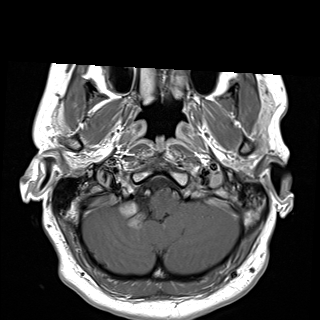
Routine clinical MRI of the inner ear region (axial, 3 T), female patient; right side of the patient on the left.
Contrast-enhanced T1-weighted image, slice 2/15 from the bottom; slice spacing 3.1 mm.
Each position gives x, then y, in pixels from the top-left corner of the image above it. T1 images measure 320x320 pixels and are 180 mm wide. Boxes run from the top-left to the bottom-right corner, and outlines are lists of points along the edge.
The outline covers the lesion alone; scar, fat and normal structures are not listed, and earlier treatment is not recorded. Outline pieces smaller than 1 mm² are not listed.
Acoustic neuroma (vestibular schwannoma) on the right, box {"x1": 118, "y1": 200, "x2": 147, "y2": 230}. It measures 19 x 14 mm on this slice (longest diameter and the width at right angles to it). It is bright after contrast. This is the lowest slice with a tumor outline.
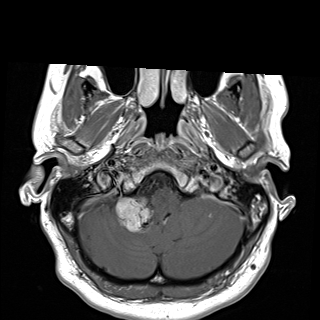
3.1 mm higher: slice 3/15.
Tumor: box {"x1": 115, "y1": 197, "x2": 154, "y2": 232}. It measures 23 x 21 mm on this slice (longest diameter and the width at right angles to it). The enhancement is patchy, and part of the lesion stays darker.
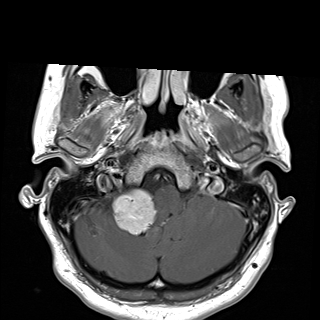
3.1 mm higher: slice 4/15.
Tumor: box {"x1": 112, "y1": 188, "x2": 157, "y2": 235}. It measures 27 x 26 mm on this slice (longest diameter and the width at right angles to it).
These levels pass through the lower part of the tumor, which is 38 mm tall in all.